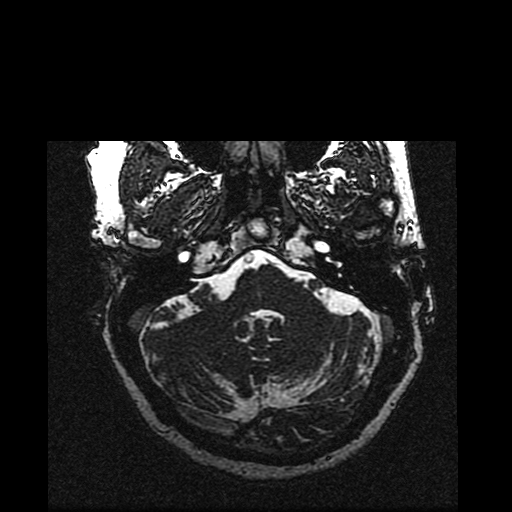
Routine clinical MRI of the inner ear region (axial, 1.5 T), female patient; right side of the patient on the left. The slices are somewhat oblique; heights and depths follow the stack.
High-resolution T2-weighted (FIESTA) image, slice 47/116 from the bottom; slice spacing 0.4 mm.
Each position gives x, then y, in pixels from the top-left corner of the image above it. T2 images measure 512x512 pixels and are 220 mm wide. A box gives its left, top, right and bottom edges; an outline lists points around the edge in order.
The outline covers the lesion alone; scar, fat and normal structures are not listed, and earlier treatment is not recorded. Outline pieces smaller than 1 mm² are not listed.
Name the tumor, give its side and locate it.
There is a right-sided vestibular schwannoma (acoustic neuroma), box (x1=201 y1=284 x2=210 y2=294). It measures 4.7 x 4 mm on this slice (longest diameter and the width at right angles to it).
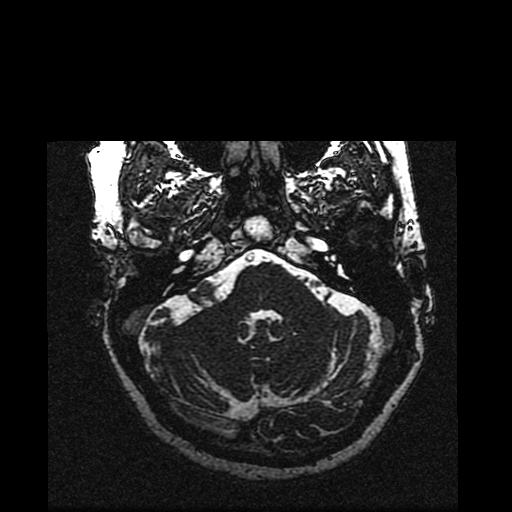
Slice 50 of 116.
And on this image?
Schwannoma, outline (202,281), (198,286), (198,293), (201,296), (207,297), (210,301), (212,301), (213,303), (216,304), (218,302), (218,300), (215,299), (215,292), (214,292), (214,287), (212,286), (212,283), (209,281). It measures 12 x 7.3 mm on this slice (longest diameter and the width at right angles to it). Compared with the bright fluid it appears gray.
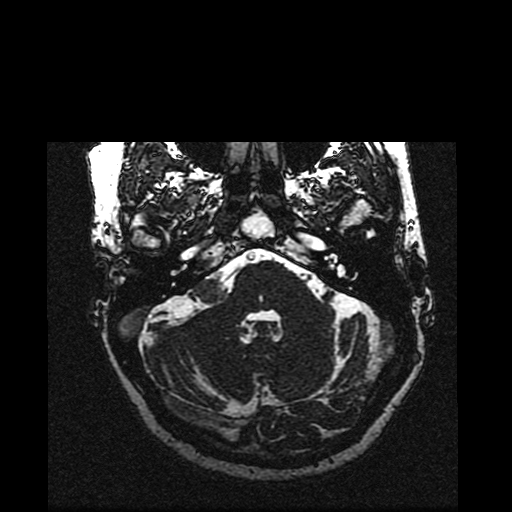
Slice 53 of 116.
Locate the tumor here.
Schwannoma, outline (219,270), (214,270), (209,275), (209,277), (203,279), (194,287), (194,291), (198,294), (200,300), (203,303), (218,303), (223,301), (226,298), (226,292), (224,291), (224,283), (221,281), (222,273). It measures 16 x 14 mm on this slice (longest diameter and the width at right angles to it).
These levels pass through the lower part of the tumor, which is 22 mm tall in all.